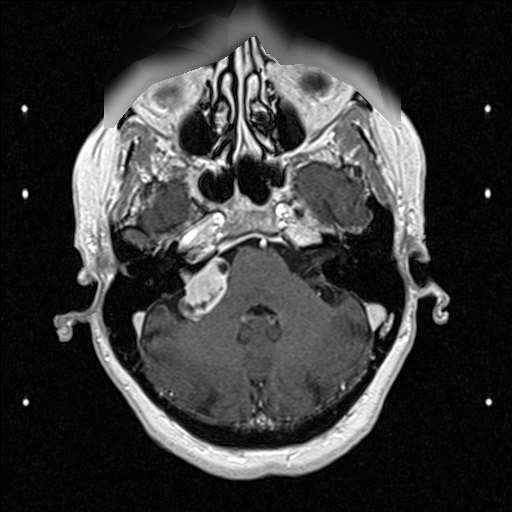
68-year-old female patient. Axial 1.5 T MRI through the skull base and posterior fossa, done to plan Gamma Knife treatment; right side of the patient on the left.
Contrast-enhanced T1-weighted, slice 37 of 120 (counted upward, 1.5 mm apart).
FINDINGS:
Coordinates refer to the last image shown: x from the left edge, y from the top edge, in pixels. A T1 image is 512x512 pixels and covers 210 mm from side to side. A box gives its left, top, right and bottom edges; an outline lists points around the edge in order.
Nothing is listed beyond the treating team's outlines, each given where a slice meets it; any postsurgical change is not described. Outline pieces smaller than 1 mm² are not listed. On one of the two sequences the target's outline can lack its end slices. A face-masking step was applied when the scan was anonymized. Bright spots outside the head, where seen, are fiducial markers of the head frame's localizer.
On the patient's right side there is a vestibular schwannoma: outline (180 311), (179 303), (186 295), (186 285), (180 272), (194 275), (214 257), (223 258), (230 267), (227 291), (211 312), (202 316), (189 317). Longest in-plane diameter 28 mm, perpendicular width 20 mm. The enhancement is patchy, and part of the lesion stays darker.
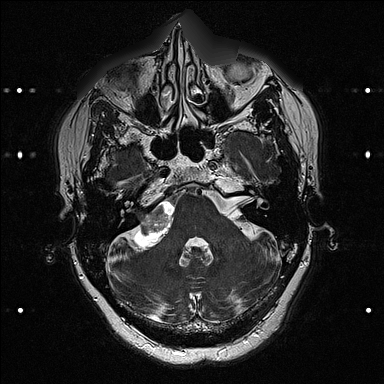
Nearly the same level, thin-slice T2-weighted TSE, slice 18/40.
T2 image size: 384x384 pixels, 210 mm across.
The tumor on this image: outline (169 203), (173 206), (174 210), (172 226), (167 234), (159 242), (152 247), (144 248), (139 246), (134 239), (136 233), (140 230), (140 221), (136 215), (136 212), (139 211), (149 212), (161 202). Longest in-plane diameter 29 mm, perpendicular width 20 mm.
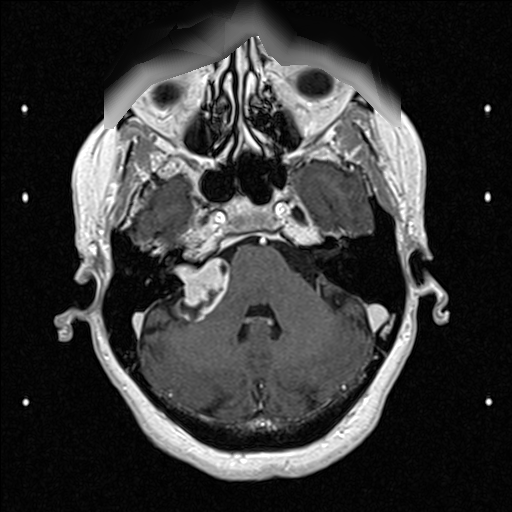
Next slice up, contrast-enhanced T1-weighted (38 of 120).
The tumor on this image: outline (220 258), (226 261), (230 268), (227 289), (221 301), (213 311), (198 322), (190 322), (178 315), (175 307), (184 297), (185 284), (175 269), (184 264), (199 269), (211 259). Longest in-plane diameter 30 mm, perpendicular width 23 mm. It enhances unevenly, with darker areas inside.
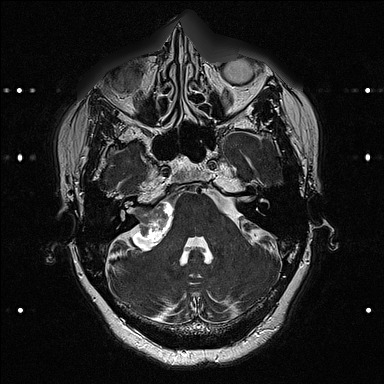
Nearly the same level, thin-slice T2-weighted TSE, slice 19/40.
The tumor on this image: outline (171 205), (174 211), (171 227), (165 236), (150 251), (145 251), (137 247), (132 240), (134 235), (139 231), (140 222), (132 212), (132 209), (139 206), (151 209), (163 201). Longest in-plane diameter 29 mm, perpendicular width 24 mm.
IMPRESSION:
These levels pass through the middle part of the tumor, which is 20 mm tall in all.